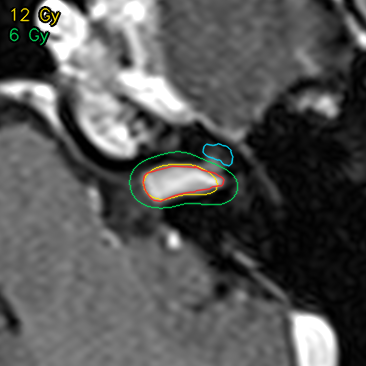
Gamma Knife treatment plan for a 44-year-old man, shown on enlarged axial MRI (50 mm across). The patient's right is on the left of the image.
Contrast-enhanced T1-weighted, lower part of the target.
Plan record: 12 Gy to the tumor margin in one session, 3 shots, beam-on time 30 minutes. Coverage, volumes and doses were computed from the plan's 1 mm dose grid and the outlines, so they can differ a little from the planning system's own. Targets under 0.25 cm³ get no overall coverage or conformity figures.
The red line is the outline of the target, a left vestibular schwannoma. The yellow line is the prescription isodose, 12 Gy, and the green line is half of it, 6 Gy. Cyan: the left cochlea. On this slice about 92% of the target is inside the prescription isodose. On this slice the 6 Gy line does not reach the cochlea.
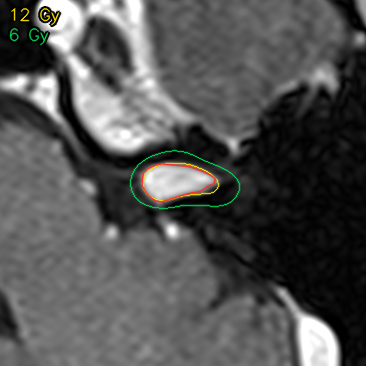
Level of the largest cross-section, contrast-enhanced T1-weighted.
On this slice about 97% of the target is inside the prescription isodose.
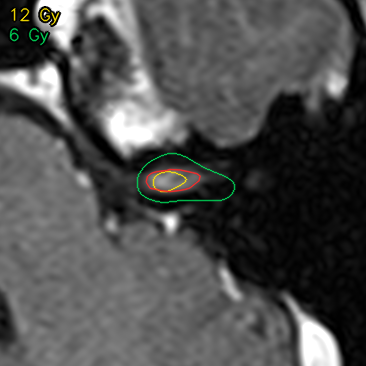
Upper level, contrast-enhanced T1-weighted.
The prescription line covers about 53% of the target on this slice.
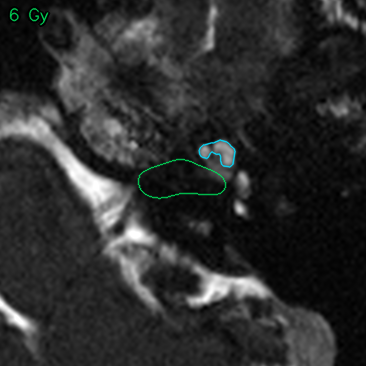
Heavily T2-weighted 3D CISS, level of the cochlea.
On this slice the 6 Gy line does not reach the cochlea.
Target 0.14 cm³, highest grid dose ~22 Gy.
Over all its slices, the cochlea receives a mean dose of about 1.9 Gy and a maximum of about 3.9 Gy.